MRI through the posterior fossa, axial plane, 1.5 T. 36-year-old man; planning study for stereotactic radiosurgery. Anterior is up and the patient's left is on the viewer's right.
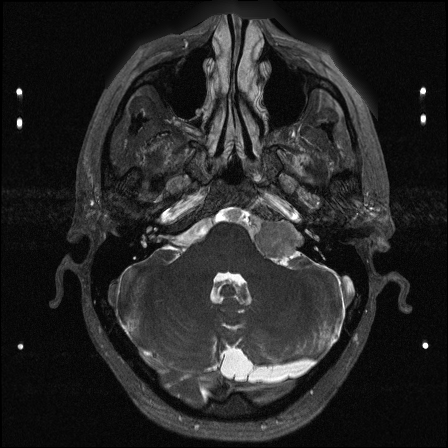
Heavily T2-weighted 3D CISS, slice 8 of 80 (counted upward, 1.5 mm apart).
Findings:
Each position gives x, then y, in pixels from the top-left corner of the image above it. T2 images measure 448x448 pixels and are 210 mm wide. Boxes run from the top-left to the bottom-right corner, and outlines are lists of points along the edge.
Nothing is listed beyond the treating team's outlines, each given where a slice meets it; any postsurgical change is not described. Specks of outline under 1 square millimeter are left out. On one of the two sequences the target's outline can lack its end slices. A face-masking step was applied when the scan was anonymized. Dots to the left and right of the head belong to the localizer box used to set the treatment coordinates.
Vestibular schwannoma (acoustic neuroma) on the left, outline [302, 237], [300, 246], [296, 247], [295, 252], [289, 256], [268, 257], [263, 255], [257, 247], [257, 234], [262, 225], [266, 222], [278, 224], [285, 222], [291, 224]. Longest in-plane diameter 22 mm, perpendicular width 18 mm. Compared with the bright fluid it appears gray.
The left cochlea: box left=305, top=229, right=312, bottom=236.
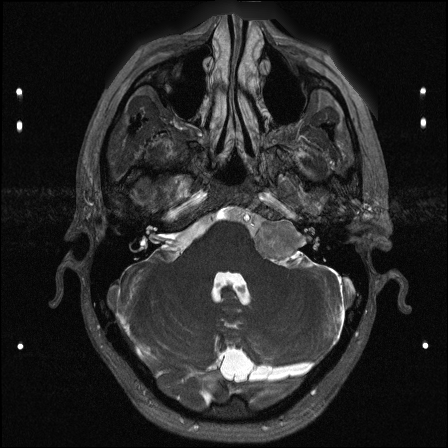
Slice 9 of 80, heavily T2-weighted 3D CISS.
Schwannoma, outline [304, 237], [303, 243], [297, 248], [295, 254], [281, 260], [262, 256], [255, 246], [255, 238], [263, 223], [267, 221], [290, 223]. Longest in-plane diameter 23 mm, perpendicular width 19 mm.
The left cochlea: box left=304, top=227, right=315, bottom=235.
Impression:
These levels pass through the lower part of a left vestibular schwannoma (acoustic neuroma) that spans 16 mm from bottom to top.
At their closest over all slices, the outlines of the tumor and the cochlea are 1.9 mm apart.